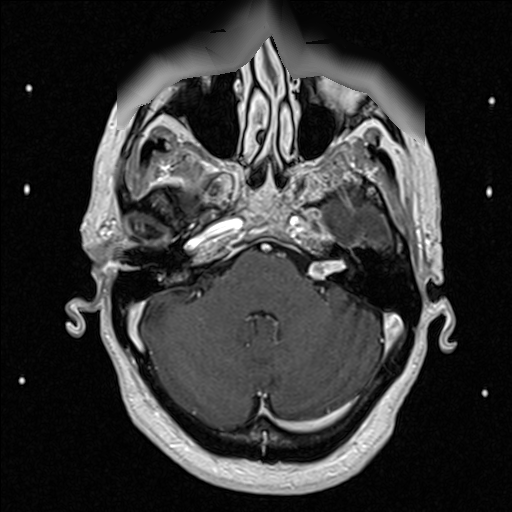
Axial MRI of the head at 1.5 T in a 70-year-old woman, acquired for Gamma Knife radiosurgery planning. The patient's right is on the left of the image.
T1-weighted with contrast image, slice 45/120 from the bottom; slice spacing 1.5 mm.
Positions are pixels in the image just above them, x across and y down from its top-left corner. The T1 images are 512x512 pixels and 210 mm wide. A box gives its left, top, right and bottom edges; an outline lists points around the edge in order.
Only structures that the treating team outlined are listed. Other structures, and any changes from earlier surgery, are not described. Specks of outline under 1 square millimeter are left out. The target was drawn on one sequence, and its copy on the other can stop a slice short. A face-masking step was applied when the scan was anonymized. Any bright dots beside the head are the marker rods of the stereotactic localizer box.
There is a left-sided vestibular schwannoma, box {"left": 308, "top": 259, "right": 346, "bottom": 279}. On this slice it is 16 mm along its longest axis and 7.5 mm across. It is bright after contrast.
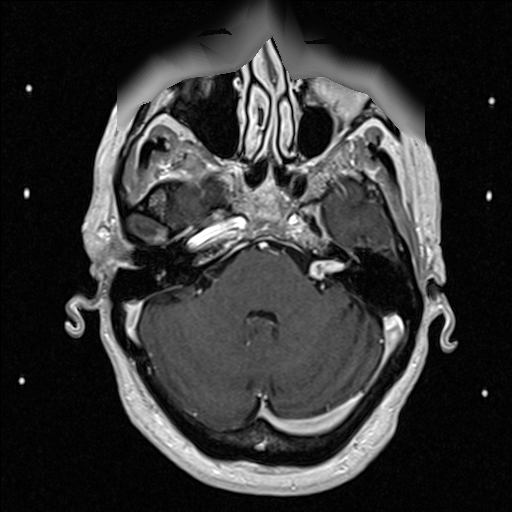
Next slice up, T1-weighted with contrast (46 of 120).
Tumor: box {"left": 309, "top": 260, "right": 345, "bottom": 280}. On this slice it is 15 mm along its longest axis and 8.1 mm across. It is bright after contrast.
Left vestibular schwannoma, 16 x 7.5 mm at its widest on T1, 9 mm craniocaudally; volume 0.40 cm³.